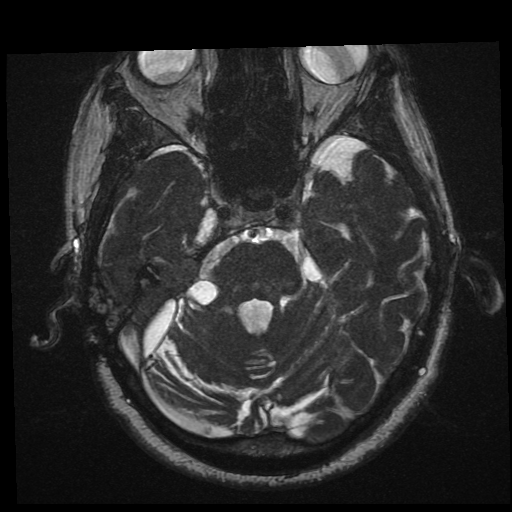
Axial MRI of the internal auditory canals at 1.5 T in a woman, from routine clinical care. The patient's right is on the left of the image.
Slice 56 of 64, heavily T2-weighted 3D FIESTA (0.5 mm spacing, numbered from below).
FINDINGS:
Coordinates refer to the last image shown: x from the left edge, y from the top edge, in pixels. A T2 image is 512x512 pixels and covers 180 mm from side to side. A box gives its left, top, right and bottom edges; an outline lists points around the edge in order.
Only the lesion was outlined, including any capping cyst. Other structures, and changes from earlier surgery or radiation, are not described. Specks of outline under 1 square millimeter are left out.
Vestibular schwannoma (acoustic neuroma) on the right, outline [194, 260], [183, 260], [180, 263], [173, 263], [166, 266], [160, 272], [162, 286], [169, 293], [179, 294], [185, 292], [194, 285], [195, 281], [197, 280], [198, 264]. On this slice it is 15 mm along its longest axis and 11 mm across. Its signal is lower than that of CSF on this sequence.
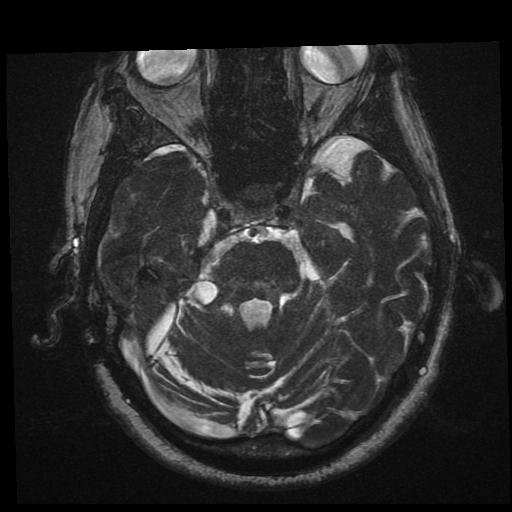
Slice 58 of 64, 1 mm higher.
Tumor: outline [189, 261], [189, 263], [186, 265], [186, 268], [184, 271], [184, 279], [186, 281], [196, 281], [197, 277], [199, 276], [199, 273], [200, 273], [200, 264], [199, 264], [199, 262], [196, 262], [196, 261]. On this slice it is 8 mm along its longest axis and 6.1 mm across.
Impression:
These levels pass through the upper part of a right vestibular schwannoma (acoustic neuroma) that spans 12 mm from bottom to top.